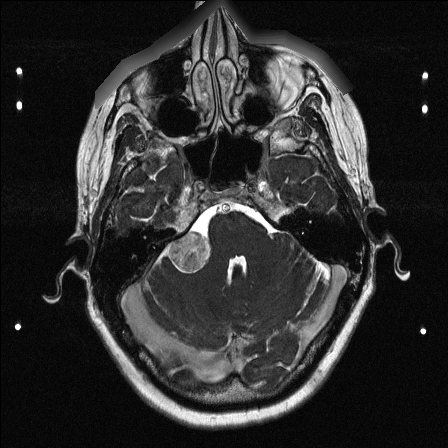
Axial MRI of the head at 1.5 T in a 61-year-old woman, acquired for Gamma Knife radiosurgery planning. The patient's right is on the left of the image.
Thin-slice T2-weighted CISS, slice 29 of 80 (counted upward, 1.5 mm apart).
FINDINGS:
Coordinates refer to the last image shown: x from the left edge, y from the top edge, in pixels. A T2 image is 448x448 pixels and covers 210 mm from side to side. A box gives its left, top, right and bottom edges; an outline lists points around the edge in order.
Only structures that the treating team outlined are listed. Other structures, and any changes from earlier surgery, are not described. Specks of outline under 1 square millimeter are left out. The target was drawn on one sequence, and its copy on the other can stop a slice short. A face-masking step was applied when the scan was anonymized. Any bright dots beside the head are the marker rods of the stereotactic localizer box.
There is a right-sided vestibular schwannoma, box {"left": 169, "top": 232, "right": 210, "bottom": 272}. On this slice it is 19 mm along its longest axis and 18 mm across. Compared with the bright fluid it appears gray.
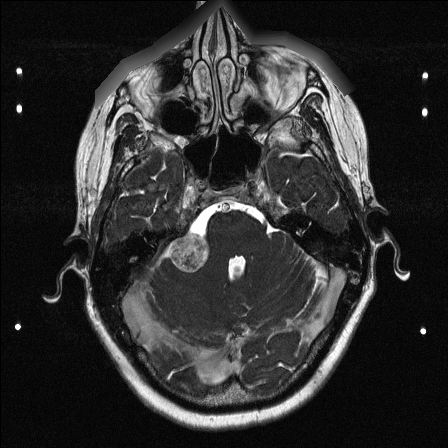
Next slice up, thin-slice T2-weighted CISS (30 of 80).
Schwannoma, box {"left": 169, "top": 235, "right": 208, "bottom": 272}. On this slice it is 18 mm along its longest axis and 17 mm across.
Summary:
These levels pass through the upper part of the tumor, which is 20 mm tall in all.